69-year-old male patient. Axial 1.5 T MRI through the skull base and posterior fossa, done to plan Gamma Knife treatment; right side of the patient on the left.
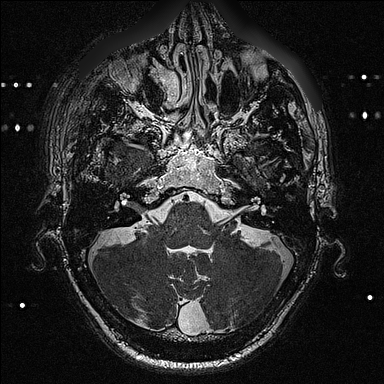
Slice 20 of 40, thin-slice T2-weighted TSE (1 mm spacing, numbered from below).
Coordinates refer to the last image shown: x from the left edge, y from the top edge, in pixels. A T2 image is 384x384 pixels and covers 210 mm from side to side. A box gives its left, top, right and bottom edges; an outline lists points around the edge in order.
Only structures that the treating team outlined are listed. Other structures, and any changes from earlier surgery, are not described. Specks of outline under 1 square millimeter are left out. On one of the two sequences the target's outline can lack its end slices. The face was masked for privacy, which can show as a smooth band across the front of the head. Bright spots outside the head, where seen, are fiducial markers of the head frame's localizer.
Vestibular schwannoma on the right, outline (145 213), (143 215), (141 214), (134 209), (124 205), (124 202), (128 201), (133 201), (138 203), (145 209). On this slice it is 13 mm along its longest axis and 4.8 mm across. Compared with the bright fluid it appears gray.
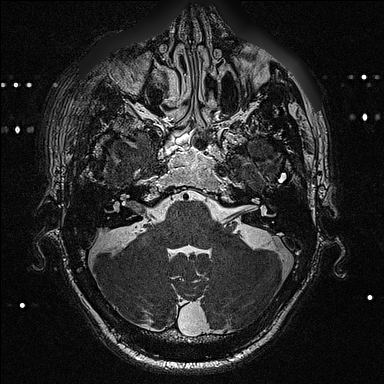
Slice 21 of 40, thin-slice T2-weighted TSE.
Tumor: outline (147 211), (143 215), (140 215), (124 205), (124 202), (128 200), (137 201), (147 207). On this slice it is 14 mm along its longest axis and 6.2 mm across. It is darker than the cerebrospinal fluid.
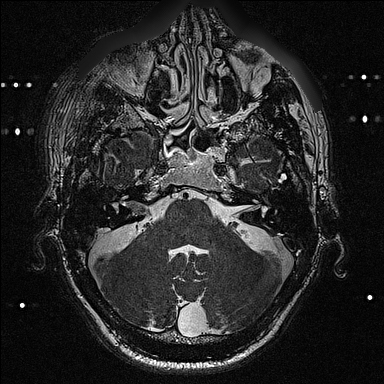
Slice 22 of 40, thin-slice T2-weighted TSE.
Tumor: outline (147 210), (143 214), (136 214), (124 205), (124 201), (130 200), (138 201), (148 207). On this slice it is 13 mm along its longest axis and 6.7 mm across. It is darker than the cerebrospinal fluid.
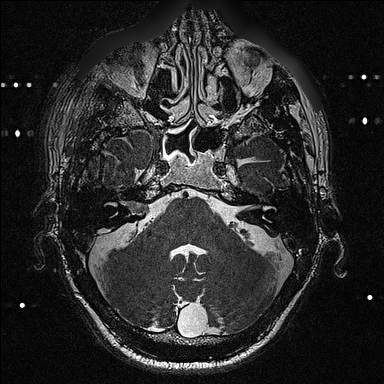
Slice 23 of 40, thin-slice T2-weighted TSE.
Tumor: outline (145 213), (142 214), (132 212), (130 207), (127 204), (127 202), (136 201), (142 204), (146 208). On this slice it is 11 mm along its longest axis and 6.5 mm across.
These levels pass through the middle part of a right vestibular schwannoma that spans 6 mm from bottom to top.